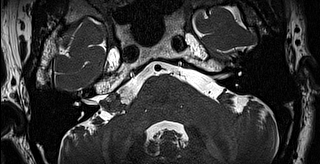
Routine clinical MRI of the inner ear region (axial, 3 T), man; right side of the patient on the left.
T2-weighted 3D SPACE image, slice 46/80 from the bottom; slice spacing 0.5 mm.
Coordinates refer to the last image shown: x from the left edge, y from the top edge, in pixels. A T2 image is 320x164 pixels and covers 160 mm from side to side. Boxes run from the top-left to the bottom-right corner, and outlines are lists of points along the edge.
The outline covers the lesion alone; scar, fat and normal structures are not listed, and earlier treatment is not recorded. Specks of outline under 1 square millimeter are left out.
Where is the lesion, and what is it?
Acoustic neuroma (vestibular schwannoma) on the right, outline (99 101), (99 104), (104 108), (104 110), (106 110), (109 113), (122 111), (126 109), (126 104), (121 103), (121 98), (117 93), (109 94), (107 97). Longest in-plane diameter 14 mm, perpendicular width 11 mm. Its signal is lower than that of CSF on this sequence.
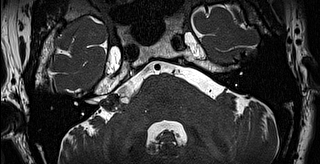
1 mm higher: slice 48/80.
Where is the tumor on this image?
Schwannoma, outline (99 101), (99 105), (102 105), (105 110), (108 110), (109 112), (115 112), (117 110), (126 110), (126 104), (124 104), (123 102), (120 101), (120 97), (118 94), (109 94), (105 99), (102 99). Longest in-plane diameter 14 mm, perpendicular width 9.9 mm.
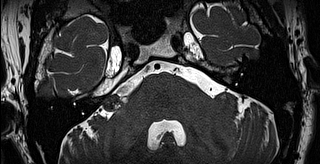
1 mm higher: slice 50/80.
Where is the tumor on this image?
Schwannoma, outline (97 99), (97 103), (101 103), (103 105), (103 109), (106 112), (114 112), (123 106), (123 102), (121 102), (121 99), (119 98), (118 95), (109 95), (106 98), (98 98). Longest in-plane diameter 13 mm, perpendicular width 9.7 mm. It is darker than the cerebrospinal fluid.
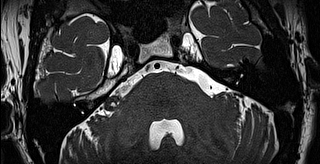
1 mm higher: slice 52/80.
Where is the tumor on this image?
Schwannoma, outline (119 97), (112 96), (112 97), (107 98), (106 102), (105 102), (105 110), (108 112), (114 112), (115 110), (117 110), (117 108), (120 106), (120 98). Longest in-plane diameter 9.5 mm, perpendicular width 7.7 mm.
These levels pass through the middle part of the tumor, which is 12 mm tall in all.